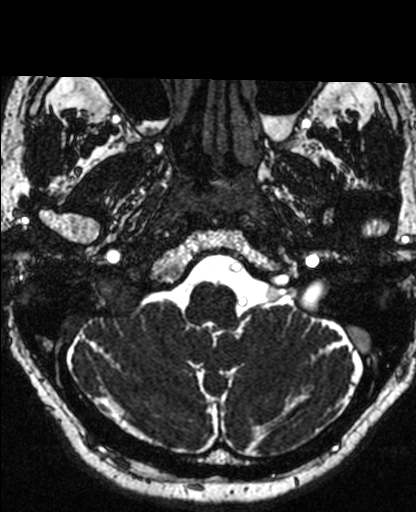
Axial 1.5 T MRI through the temporal bones and posterior fossa of a man; standard radiological display.
Slice 18 of 64, high-resolution T2-weighted (CISS) (0.7 mm spacing, numbered from below).
FINDINGS:
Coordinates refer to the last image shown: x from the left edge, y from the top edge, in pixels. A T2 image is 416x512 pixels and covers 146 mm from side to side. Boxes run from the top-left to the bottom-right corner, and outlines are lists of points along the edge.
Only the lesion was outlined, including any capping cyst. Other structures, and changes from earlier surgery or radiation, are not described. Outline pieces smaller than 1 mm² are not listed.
There is a left-sided vestibular schwannoma, box x1=267, y1=288, x2=279, y2=301. It measures 5.5 x 5.2 mm on this slice (longest diameter and the width at right angles to it).
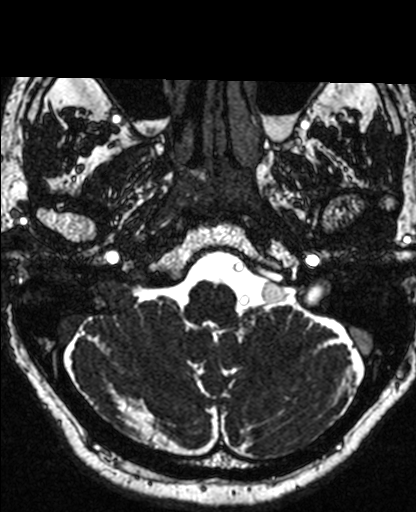
Slice 20 of 64.
Schwannoma, box x1=261, y1=283, x2=287, y2=304. It measures 10 x 7.9 mm on this slice (longest diameter and the width at right angles to it). Its signal is lower than that of CSF on this sequence.
Summary:
These levels pass through the lower part of a left vestibular schwannoma that spans 22 mm from bottom to top.